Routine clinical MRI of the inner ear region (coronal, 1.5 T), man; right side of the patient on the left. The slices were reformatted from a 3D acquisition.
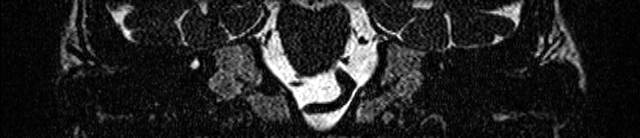
Slice 23 of 100, T2-weighted (0.4 mm spacing, numbered from anterior to posterior).
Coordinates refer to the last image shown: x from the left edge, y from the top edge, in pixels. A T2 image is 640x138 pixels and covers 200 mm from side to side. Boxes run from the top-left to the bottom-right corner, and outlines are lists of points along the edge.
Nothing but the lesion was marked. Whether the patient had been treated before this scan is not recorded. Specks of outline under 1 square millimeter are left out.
Vestibular schwannoma on the left, box x1=362, y1=67, x2=379, y2=79. On this slice it is 5.6 mm along its longest axis and 3.7 mm across.
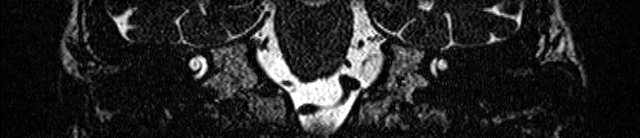
Slice 26 of 100.
Schwannoma, outline (x=362, y=59), (x=363, y=64), (x=361, y=67), (x=359, y=67), (x=359, y=78), (x=361, y=78), (x=365, y=82), (x=377, y=81), (x=377, y=79), (x=381, y=75), (x=385, y=74), (x=385, y=67), (x=384, y=67), (x=385, y=58), (x=384, y=58), (x=384, y=56), (x=368, y=56), (x=368, y=57). On this slice it is 10 mm along its longest axis and 8.2 mm across.
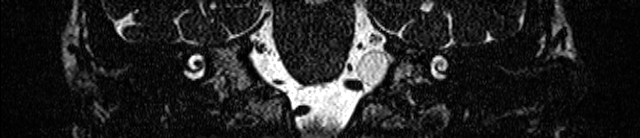
Slice 29 of 100.
Schwannoma, outline (x=387, y=52), (x=366, y=52), (x=365, y=56), (x=359, y=57), (x=359, y=65), (x=355, y=72), (x=357, y=78), (x=367, y=83), (x=367, y=89), (x=384, y=85), (x=387, y=81), (x=387, y=76), (x=391, y=71), (x=390, y=64), (x=393, y=61), (x=393, y=56), (x=388, y=55). On this slice it is 13 mm along its longest axis and 12 mm across.
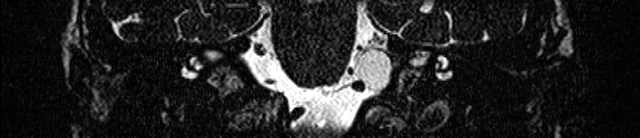
Slice 32 of 100.
Schwannoma, outline (x=353, y=73), (x=355, y=78), (x=365, y=82), (x=366, y=90), (x=383, y=90), (x=392, y=82), (x=396, y=62), (x=403, y=59), (x=416, y=59), (x=415, y=54), (x=401, y=56), (x=397, y=52), (x=384, y=52), (x=381, y=48), (x=367, y=49), (x=356, y=58). On this slice it is 20 mm along its longest axis and 14 mm across.
These levels pass through the front part of the tumor, which measures 29 mm from front to back in all.